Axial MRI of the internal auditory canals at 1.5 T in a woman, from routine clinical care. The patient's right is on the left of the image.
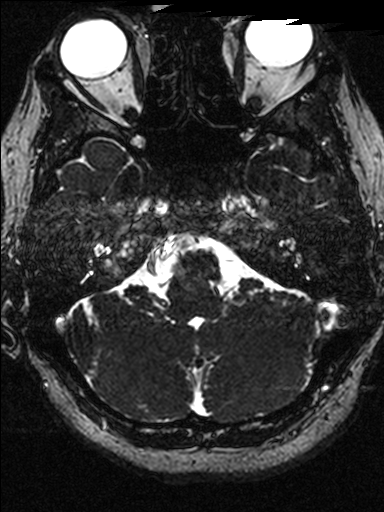
High-resolution T2-weighted (CISS), slice 8 of 26 (counted upward, 0.8 mm apart).
Findings:
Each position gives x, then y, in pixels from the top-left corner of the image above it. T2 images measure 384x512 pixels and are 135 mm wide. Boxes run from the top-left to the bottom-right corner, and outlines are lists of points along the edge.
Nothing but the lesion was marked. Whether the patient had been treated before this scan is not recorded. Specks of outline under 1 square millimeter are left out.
On the patient's left side there is a vestibular schwannoma (acoustic neuroma): box [271, 251, 287, 263]. Longest in-plane diameter 6.8 mm, perpendicular width 3.2 mm. This is the lowest slice with a tumor outline.
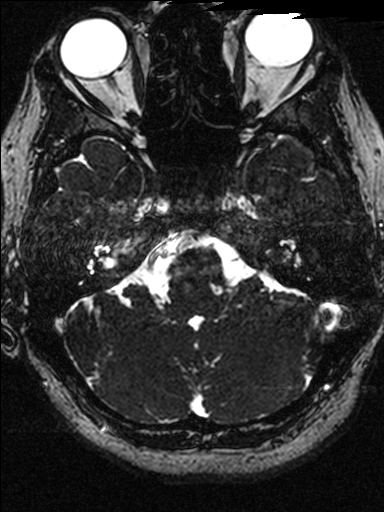
Slice 9 of 26, 0.8 mm higher.
The tumor on this image: box [269, 251, 285, 264]. Longest in-plane diameter 6.1 mm, perpendicular width 5.5 mm.
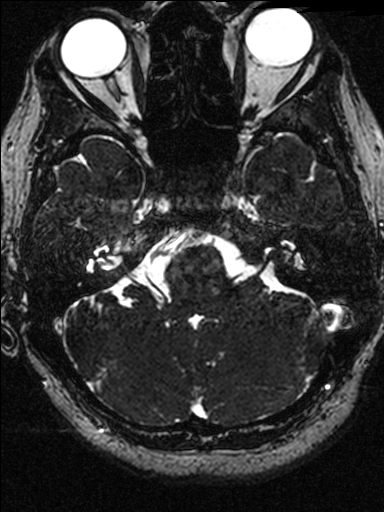
Slice 10 of 26, 0.8 mm higher.
The tumor on this image: box [269, 250, 285, 263]. Longest in-plane diameter 6.4 mm, perpendicular width 5.7 mm.
IMPRESSION:
These levels pass through the lower part of a left vestibular schwannoma (acoustic neuroma) that spans 5.6 mm from bottom to top.